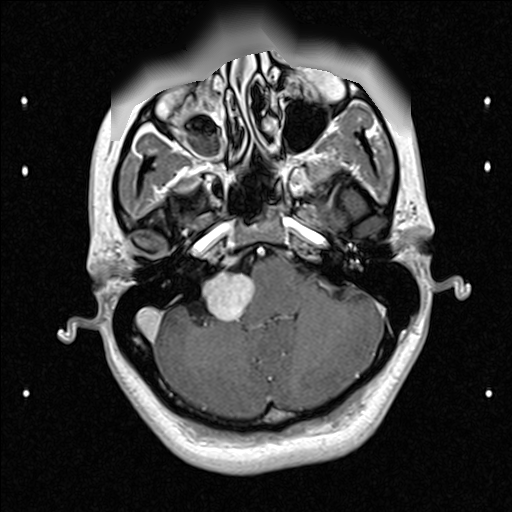
MRI through the posterior fossa, axial plane, 1.5 T. 34-year-old female patient; planning study for stereotactic radiosurgery. Anterior is up and the patient's left is on the viewer's right.
Contrast-enhanced T1-weighted image, slice 40/120 from the bottom; slice spacing 1.5 mm.
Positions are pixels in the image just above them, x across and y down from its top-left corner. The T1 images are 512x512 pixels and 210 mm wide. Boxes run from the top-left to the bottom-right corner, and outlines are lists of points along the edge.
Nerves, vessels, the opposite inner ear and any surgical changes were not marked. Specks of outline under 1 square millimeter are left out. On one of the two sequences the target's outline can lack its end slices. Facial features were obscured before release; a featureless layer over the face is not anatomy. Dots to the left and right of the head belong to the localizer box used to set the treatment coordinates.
Acoustic neuroma (vestibular schwannoma) on the right, box {"left": 203, "top": 272, "right": 255, "bottom": 322}. It measures 22 x 20 mm on this slice (longest diameter and the width at right angles to it). Enhancement is strong and mostly uniform.
The right cochlea: box {"left": 180, "top": 261, "right": 190, "bottom": 271}.
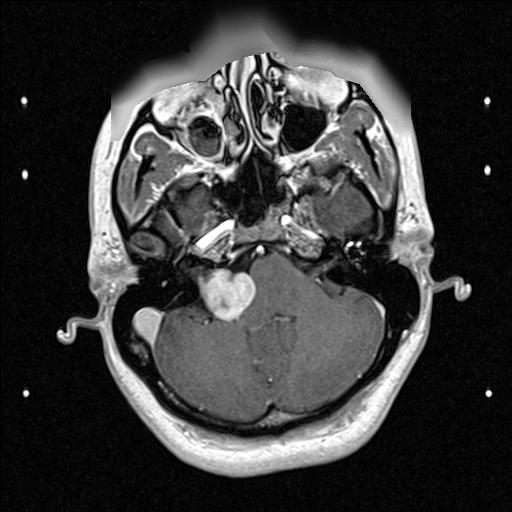
Next slice up, contrast-enhanced T1-weighted (41 of 120).
Schwannoma, box {"left": 200, "top": 269, "right": 256, "bottom": 321}. It measures 24 x 21 mm on this slice (longest diameter and the width at right angles to it). It is bright after contrast.
The right cochlea: box {"left": 179, "top": 260, "right": 191, "bottom": 269}.
These levels pass through the middle part of a right acoustic neuroma (vestibular schwannoma) that spans 28 mm from bottom to top.
At their closest over all slices, the outlines of the tumor and the cochlea are 4.2 mm apart.